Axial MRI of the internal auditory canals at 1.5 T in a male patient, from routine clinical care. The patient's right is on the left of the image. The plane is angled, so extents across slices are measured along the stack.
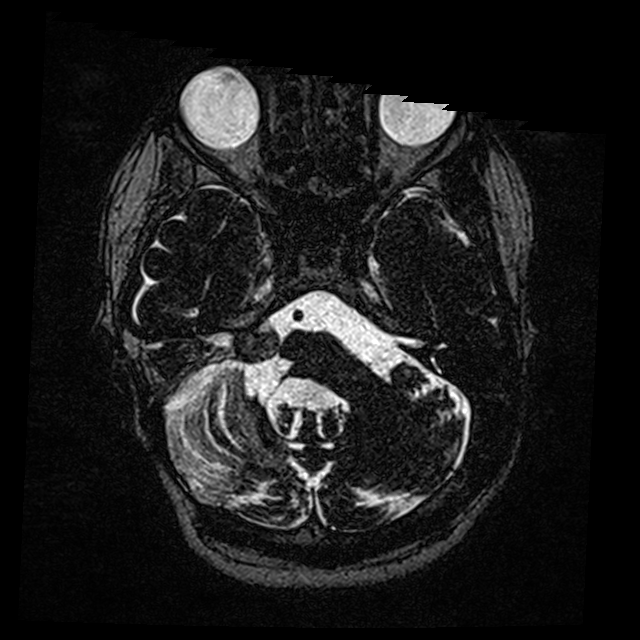
Slice 38 of 72, heavily T2-weighted (0.6 mm spacing, numbered from below).
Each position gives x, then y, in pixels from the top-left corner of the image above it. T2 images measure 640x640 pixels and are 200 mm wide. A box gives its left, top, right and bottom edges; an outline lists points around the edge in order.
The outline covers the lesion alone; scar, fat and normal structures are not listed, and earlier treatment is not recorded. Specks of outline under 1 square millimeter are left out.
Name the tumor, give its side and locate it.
Right acoustic neuroma (vestibular schwannoma): box (x1=234 y1=322 x2=280 y2=362). Longest in-plane diameter 15 mm, perpendicular width 13 mm. It is darker than the cerebrospinal fluid.
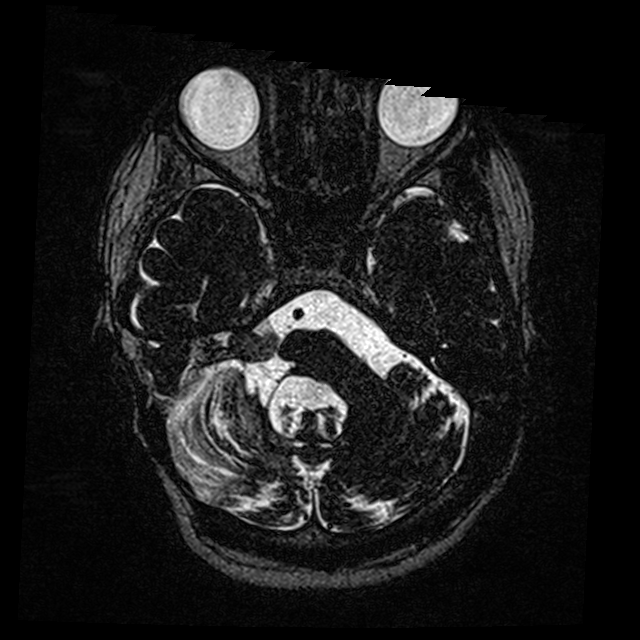
1.2 mm higher: slice 40/72.
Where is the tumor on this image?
Tumor: box (x1=229 y1=322 x2=279 y2=362). Longest in-plane diameter 16 mm, perpendicular width 12 mm. Compared with the bright fluid it appears gray.
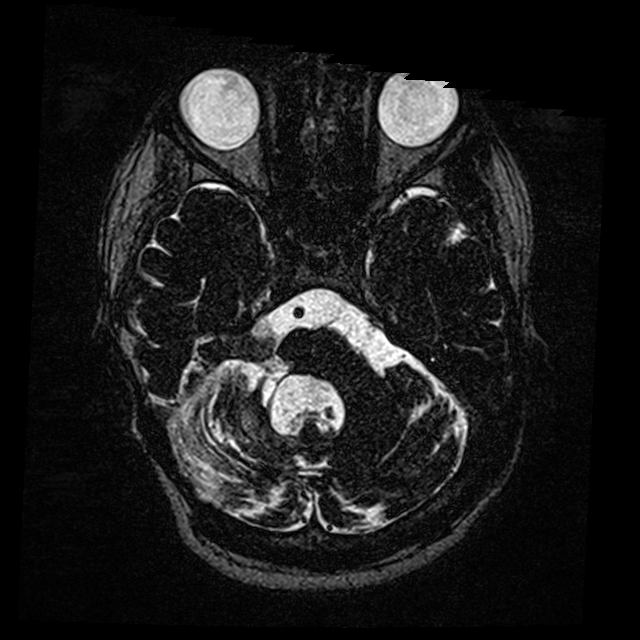
1.2 mm higher: slice 42/72.
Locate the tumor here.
Tumor: box (x1=223 y1=316 x2=276 y2=363). Longest in-plane diameter 18 mm, perpendicular width 15 mm.
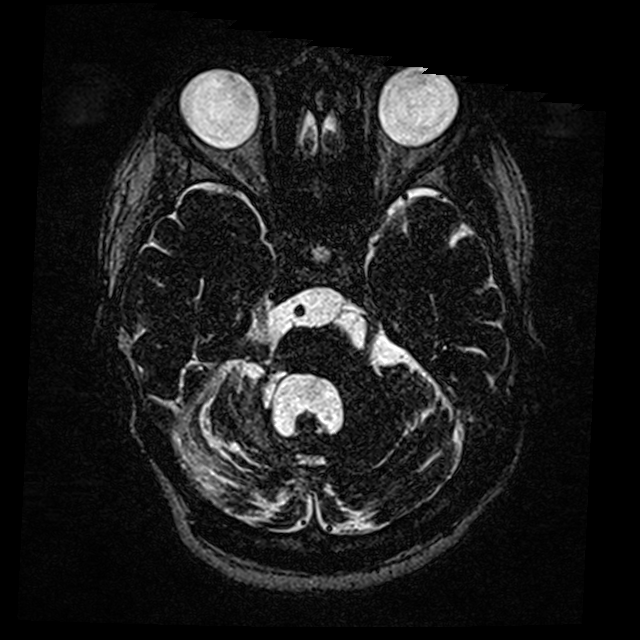
1.2 mm higher: slice 44/72.
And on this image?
Tumor: box (x1=242 y1=326 x2=270 y2=363). Longest in-plane diameter 12 mm, perpendicular width 9.4 mm.
Right acoustic neuroma (vestibular schwannoma), 18 x 15 mm at its widest on T2, 13 mm craniocaudally; volume 1.1 cm³.